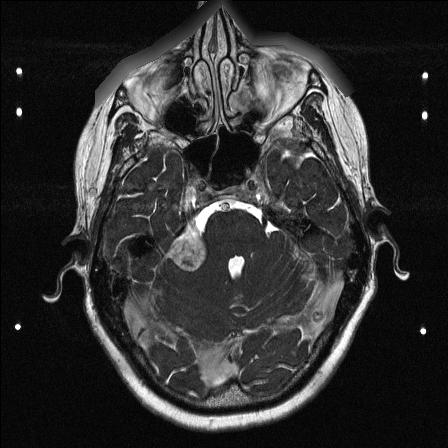
MRI through the posterior fossa, axial plane, 1.5 T. 61-year-old female patient; planning study for stereotactic radiosurgery. Anterior is up and the patient's left is on the viewer's right.
Slice 31 of 80, CISS (1.5 mm spacing, numbered from below).
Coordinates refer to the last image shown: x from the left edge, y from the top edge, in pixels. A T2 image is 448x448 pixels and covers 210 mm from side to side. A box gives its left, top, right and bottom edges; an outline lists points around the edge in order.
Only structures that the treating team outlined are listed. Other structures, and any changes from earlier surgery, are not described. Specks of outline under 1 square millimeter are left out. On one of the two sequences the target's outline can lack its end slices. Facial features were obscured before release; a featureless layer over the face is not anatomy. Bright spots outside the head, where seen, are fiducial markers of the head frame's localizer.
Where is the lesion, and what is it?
Right vestibular schwannoma: outline [204,259], [200,266], [195,270], [185,269], [181,267], [171,256], [170,248], [174,242], [186,238], [197,240], [203,247], [205,252]. It measures 17 x 15 mm on this slice (longest diameter and the width at right angles to it). It is darker than the cerebrospinal fluid.
This level passes through the upper part of a right vestibular schwannoma that spans 20 mm from bottom to top.